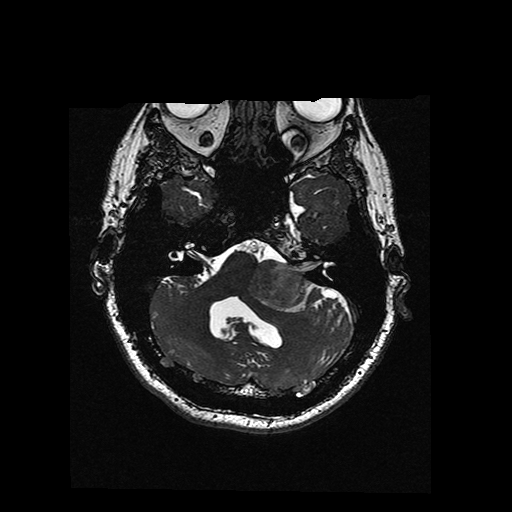
Routine clinical MRI of the inner ear region (axial, 1.5 T), man; right side of the patient on the left.
Slice 60 of 144, high-resolution T2-weighted (FIESTA) (0.4 mm spacing, numbered from below).
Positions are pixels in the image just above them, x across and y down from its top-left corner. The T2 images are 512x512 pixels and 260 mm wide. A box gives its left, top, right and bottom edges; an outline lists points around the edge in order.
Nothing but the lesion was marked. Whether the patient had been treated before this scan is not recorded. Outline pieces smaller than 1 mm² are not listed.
Vestibular schwannoma on the left, box left=249, top=259, right=305, bottom=310. It measures 31 x 28 mm on this slice (longest diameter and the width at right angles to it). It is darker than the cerebrospinal fluid.
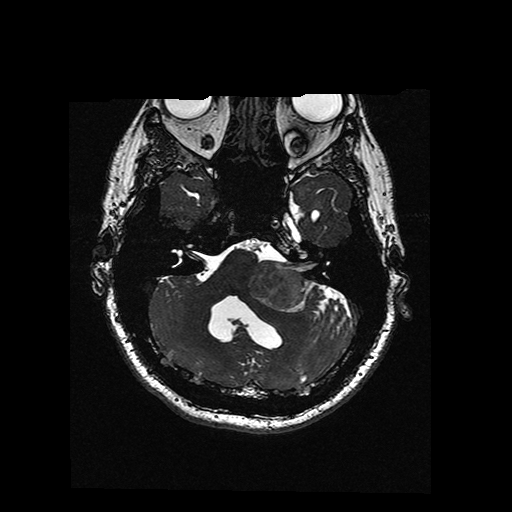
Slice 63 of 144, 1.2 mm higher.
Schwannoma, box left=248, top=259, right=309, bottom=311. It measures 35 x 29 mm on this slice (longest diameter and the width at right angles to it).
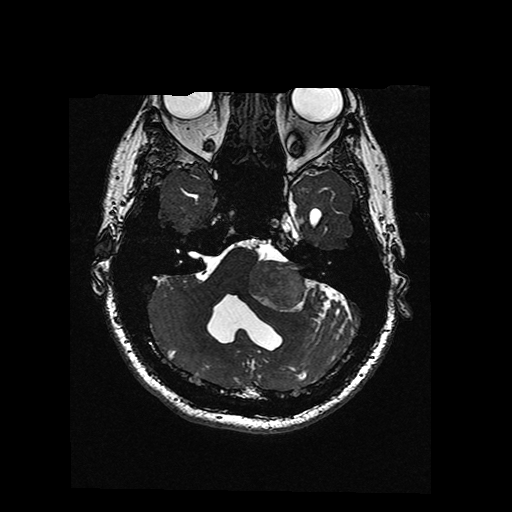
Slice 66 of 144, 1.2 mm higher.
Schwannoma, box left=248, top=260, right=306, bottom=311. It measures 31 x 28 mm on this slice (longest diameter and the width at right angles to it).
These levels pass through the middle part of a left vestibular schwannoma that spans 32 mm from bottom to top.